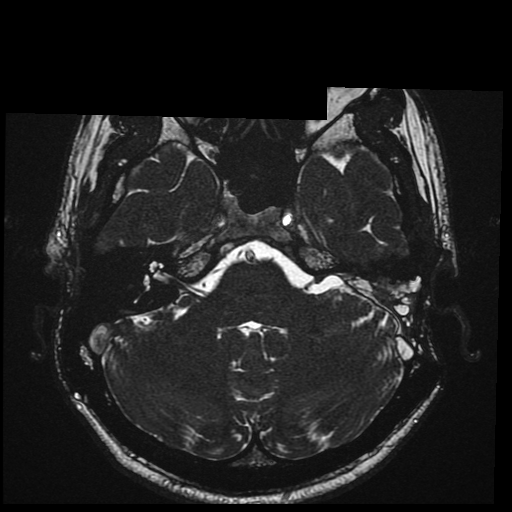
Axial 1.5 T MRI through the temporal bones and posterior fossa of a male patient; standard radiological display.
Heavily T2-weighted 3D FIESTA image, slice 37/64 from the bottom; slice spacing 0.5 mm.
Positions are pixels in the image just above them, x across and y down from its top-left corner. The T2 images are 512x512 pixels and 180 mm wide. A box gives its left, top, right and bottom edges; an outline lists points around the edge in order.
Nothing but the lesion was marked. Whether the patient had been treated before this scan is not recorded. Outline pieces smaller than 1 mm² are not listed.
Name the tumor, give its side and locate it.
On the patient's left side there is a vestibular schwannoma: box (x1=316 y1=274 x2=326 y2=283). Longest in-plane diameter 4.7 mm, perpendicular width 2.9 mm.
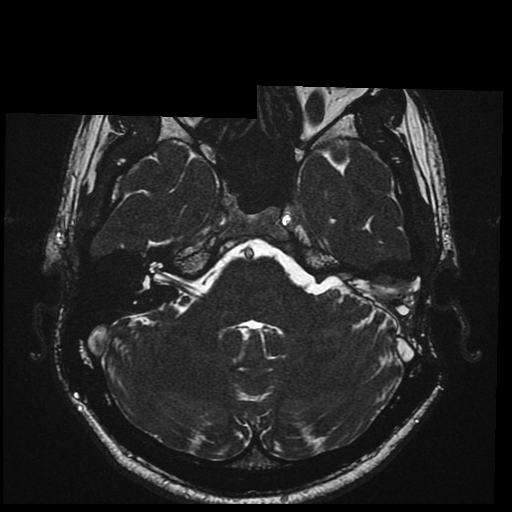
Slice 39 of 64, 1 mm higher.
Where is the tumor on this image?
Schwannoma, box (x1=315 y1=275 x2=326 y2=283). Longest in-plane diameter 4.2 mm, perpendicular width 3.3 mm.
These levels pass through the upper part of the tumor, which is 4 mm tall in all.